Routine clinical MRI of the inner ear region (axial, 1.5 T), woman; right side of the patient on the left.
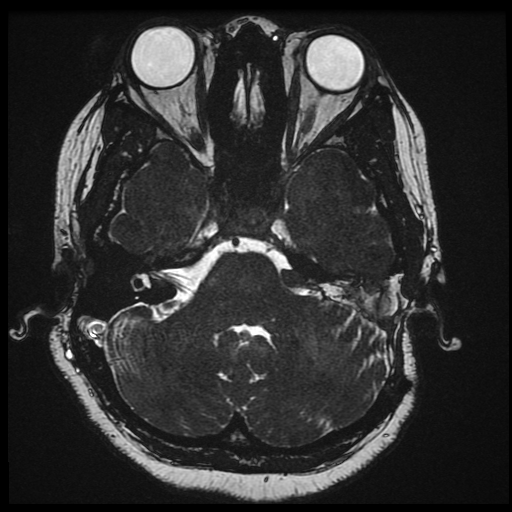
FIESTA, slice 41 of 64 (counted upward, 0.5 mm apart).
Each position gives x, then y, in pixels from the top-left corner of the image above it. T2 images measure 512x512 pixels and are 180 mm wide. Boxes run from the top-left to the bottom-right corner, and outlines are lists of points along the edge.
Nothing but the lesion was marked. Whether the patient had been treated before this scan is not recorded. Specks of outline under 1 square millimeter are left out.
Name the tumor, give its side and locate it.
On the patient's left side there is a vestibular schwannoma (acoustic neuroma): outline [280,271], [283,284], [286,287], [292,289], [307,288], [308,290], [324,292], [324,289], [321,286], [313,282], [308,282], [303,275], [299,274], [297,271], [285,270], [285,269]. On this slice it is 17 mm along its longest axis and 6.7 mm across. Compared with the bright fluid it appears gray.
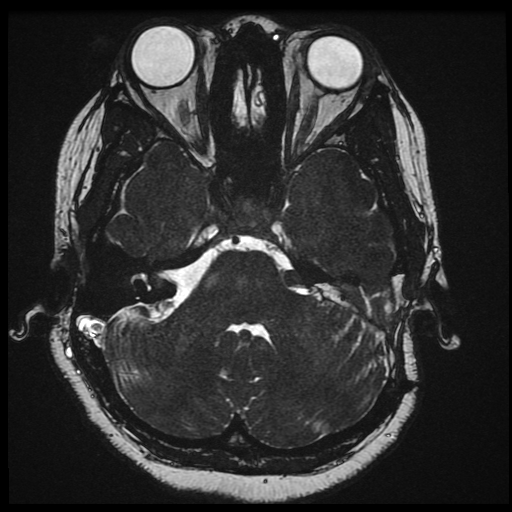
1 mm higher: slice 43/64.
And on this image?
Schwannoma, box {"left": 283, "top": 270, "right": 305, "bottom": 288}. On this slice it is 9.1 mm along its longest axis and 6.7 mm across. It is darker than the cerebrospinal fluid.
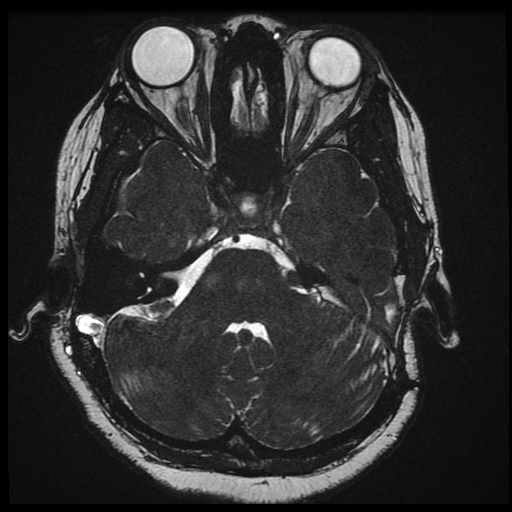
1 mm higher: slice 45/64.
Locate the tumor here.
Schwannoma, box {"left": 288, "top": 270, "right": 302, "bottom": 286}. On this slice it is 6.7 mm along its longest axis and 5.6 mm across.
The tumor is at its widest on slice 41: 17 x 6.7 mm. Over all slices it is 15 mm tall, with a volume of 0.78 cm³.